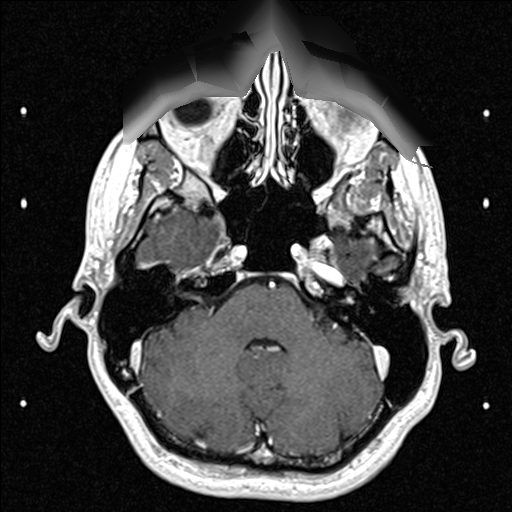
Stereotactic planning MRI (1.5 T), axial, 44-year-old male patient. Standard radiological display.
Post-gadolinium T1-weighted, slice 41 of 120 (counted upward, 1.5 mm apart).
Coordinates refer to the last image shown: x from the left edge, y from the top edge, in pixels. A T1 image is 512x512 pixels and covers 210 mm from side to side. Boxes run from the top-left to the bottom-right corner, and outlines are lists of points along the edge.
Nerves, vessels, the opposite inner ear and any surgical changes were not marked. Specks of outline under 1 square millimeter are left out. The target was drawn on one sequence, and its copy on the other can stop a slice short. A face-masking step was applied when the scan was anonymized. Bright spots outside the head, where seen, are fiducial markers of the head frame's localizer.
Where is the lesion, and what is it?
Acoustic neuroma (vestibular schwannoma) on the left, box [334, 300, 346, 304]. It measures 5.1 x 1.9 mm on this slice (longest diameter and the width at right angles to it). This slice clips the lower edge of the tumor.
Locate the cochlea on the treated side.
Left cochlea: box [345, 290, 356, 298].
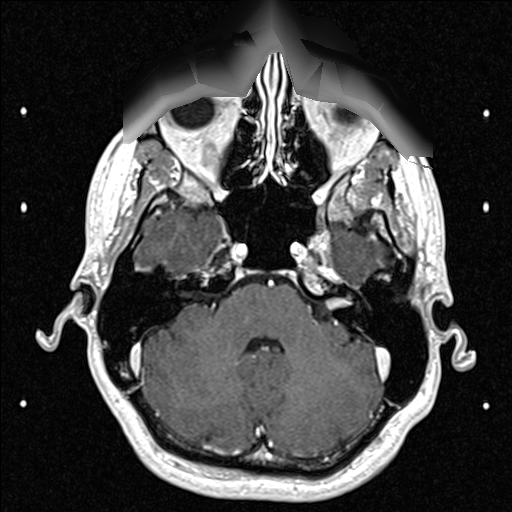
Next slice up, post-gadolinium T1-weighted (42 of 120).
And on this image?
Schwannoma, outline (353, 303), (352, 305), (332, 310), (328, 309), (326, 304), (327, 300), (335, 298), (343, 298). It measures 11 x 4.7 mm on this slice (longest diameter and the width at right angles to it). It enhances strongly and fairly evenly.
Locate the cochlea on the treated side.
Left cochlea: box [346, 291, 356, 298].
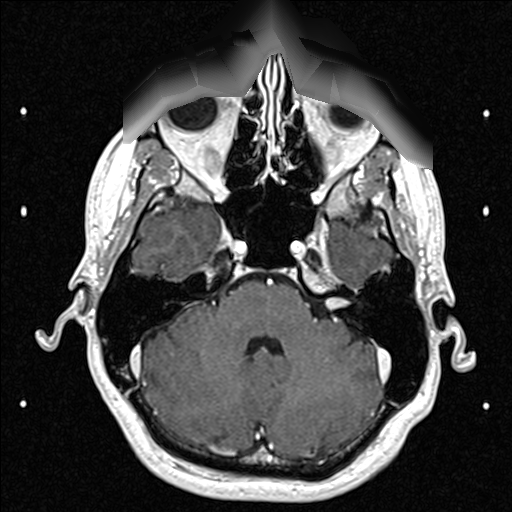
Next slice up, post-gadolinium T1-weighted (43 of 120).
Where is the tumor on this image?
Schwannoma, outline (350, 302), (349, 304), (345, 306), (332, 310), (328, 308), (325, 304), (326, 300), (332, 297), (342, 298). It measures 10 x 5.2 mm on this slice (longest diameter and the width at right angles to it). Enhancement is strong and mostly uniform.
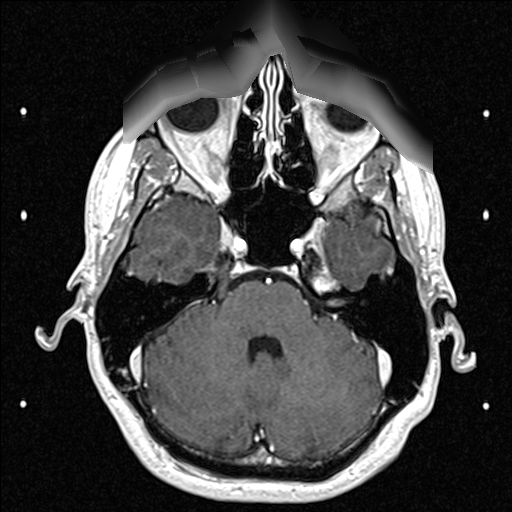
Next slice up, post-gadolinium T1-weighted (44 of 120).
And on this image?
Schwannoma, box [327, 299, 345, 307]. It measures 7.4 x 3 mm on this slice (longest diameter and the width at right angles to it). This is the highest slice with a tumor outline.
The tumor is at its widest on T1 slice 42: 11 x 4.7 mm. Over all slices it is 6 mm tall, with a volume of 0.14 cm³.
The shortest distance from the tumor to the cochlea, over all slices, is 1.8 mm.